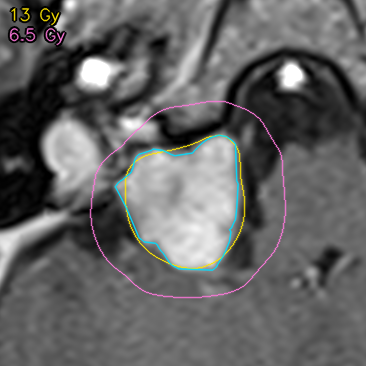
Gamma Knife treatment plan for a 34-year-old woman, shown on enlarged axial MRI (50 mm across). The patient's right is on the left of the image.
T1-weighted with contrast, lower part of the target.
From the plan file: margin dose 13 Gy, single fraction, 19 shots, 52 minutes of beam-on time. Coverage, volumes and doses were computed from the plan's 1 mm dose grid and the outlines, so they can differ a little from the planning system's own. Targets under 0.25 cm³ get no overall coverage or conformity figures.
The cyan line is the outline of the target, a right vestibular schwannoma. The yellow line is the prescription isodose, 13 Gy, and the pink line is half of it, 6.5 Gy. The prescription line covers about 97% of the target on this slice.
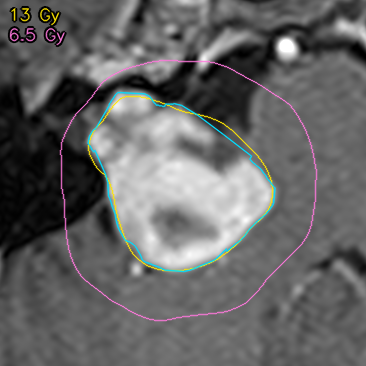
T1-weighted with contrast, largest cross-section of the target.
The prescription line covers about 98% of the target on this slice.
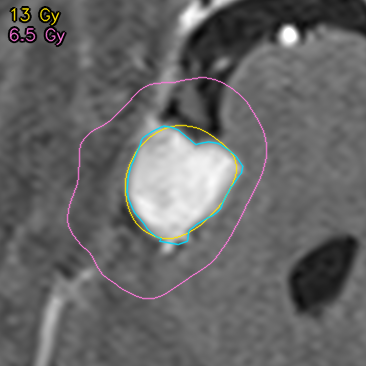
Upper level, T1-weighted with contrast.
The prescription line covers about 96% of the target on this slice.
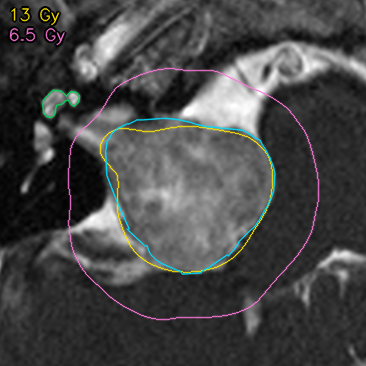
Cochlear level, high-resolution T2-weighted (CISS).
Green: the right cochlea. The prescription line covers about 95% of the target on this slice. On this slice the 6.5 Gy line does not reach the cochlea.
Target 6.6 cm³; prescription isodose volume 6.9 cm³; coverage ~96%; selectivity ~0.92; Paddick conformity index ~0.88; gradient index ~2.7; maximum dose ~29 Gy (prescription at the 44% isodose).
Over all its slices, the cochlea receives a mean dose of about 3.5 Gy and a maximum of about 5.2 Gy.